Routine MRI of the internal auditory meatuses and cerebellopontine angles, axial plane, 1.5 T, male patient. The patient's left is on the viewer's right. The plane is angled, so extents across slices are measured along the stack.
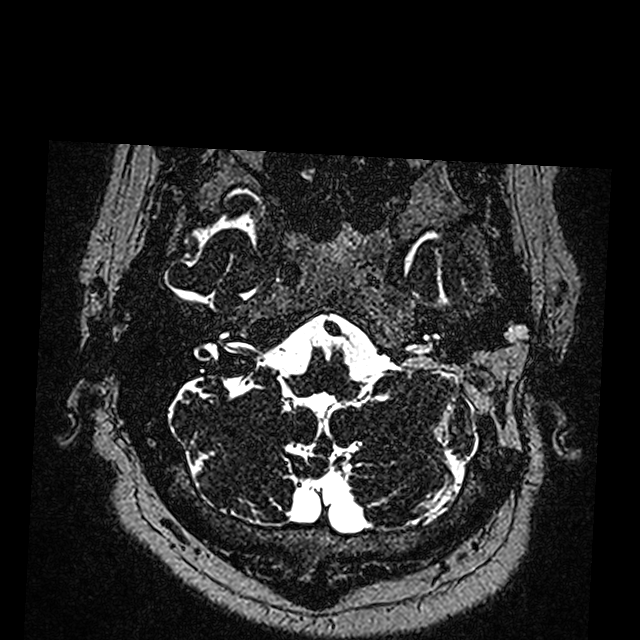
High-resolution T2-weighted (SPACE) image, slice 35/72 from the bottom; slice spacing 0.6 mm.
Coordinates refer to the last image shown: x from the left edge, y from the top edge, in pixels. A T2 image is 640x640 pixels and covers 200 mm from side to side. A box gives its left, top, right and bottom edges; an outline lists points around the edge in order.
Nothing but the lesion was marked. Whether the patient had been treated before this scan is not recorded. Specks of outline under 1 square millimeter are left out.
Vestibular schwannoma on the left, box x1=392, y1=349, x2=417, y2=365. Longest in-plane diameter 8.3 mm, perpendicular width 5 mm.
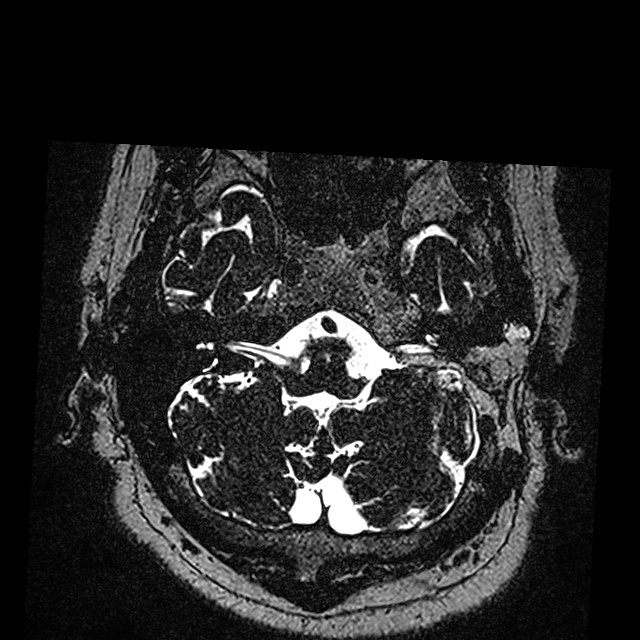
Slice 37 of 72.
The tumor on this image: box x1=396, y1=352, x2=407, y2=362. Longest in-plane diameter 4 mm, perpendicular width 3.6 mm. This slice clips the upper edge of the tumor.
The tumor is at its widest on slice 35: 8.3 x 5 mm. Over all slices it is 2.4 mm tall, with a volume of 0.04 cm³.